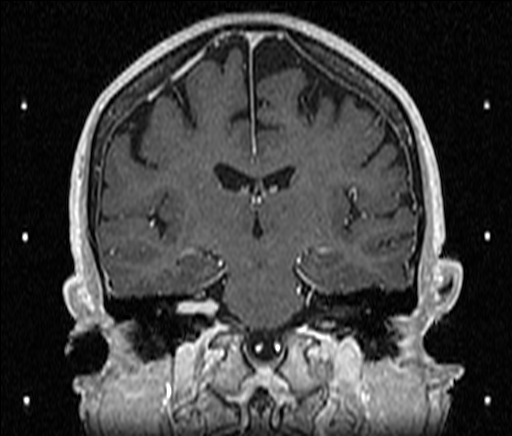
Coronal reformats of a 1.5 T MRI of the head in a 73-year-old woman, acquired in the axial plane for Gamma Knife radiosurgery planning. The head is up and the patient's right is on the left of the image.
Coronal view, T1-weighted with contrast.
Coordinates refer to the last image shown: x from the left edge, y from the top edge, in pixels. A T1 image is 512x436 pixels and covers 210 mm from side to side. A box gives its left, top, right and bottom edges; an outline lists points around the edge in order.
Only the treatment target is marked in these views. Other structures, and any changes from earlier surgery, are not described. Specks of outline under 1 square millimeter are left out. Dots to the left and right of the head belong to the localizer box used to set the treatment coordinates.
Right vestibular schwannoma (acoustic neuroma): box left=178, top=299, right=218, bottom=316. It measures 16 mm from side to side and 7 mm from top to bottom in this plane. The lesion enhances fairly homogeneously.
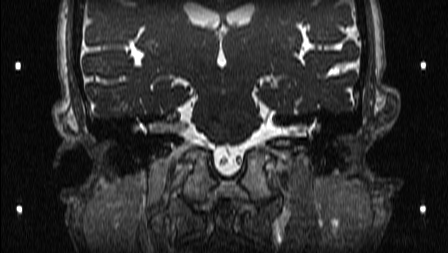
CISS, same coronal plane.
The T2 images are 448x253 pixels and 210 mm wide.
Tumor: box left=152, top=120, right=187, bottom=135. It measures 16 mm from side to side and 7 mm from top to bottom in this plane. It is darker than the cerebrospinal fluid.
From the outlines on all axial T1 slices, the tumor spans 17 mm from side to side, 11 mm from front to back and 9 mm from bottom to top; its volume is 0.52 cm³.